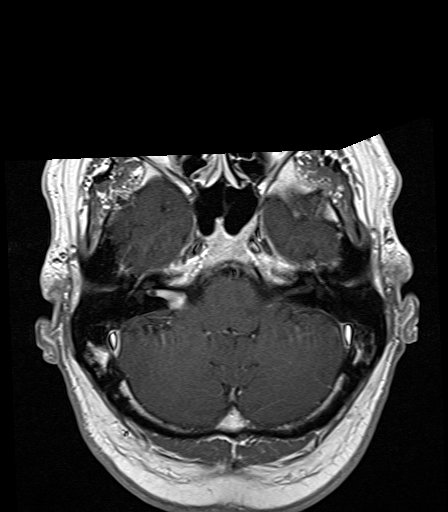
Axial 1.5 T MRI through the temporal bones and posterior fossa of a man; standard radiological display. The slices are somewhat oblique; heights and depths follow the stack.
Slice 8 of 11, post-gadolinium T1-weighted (3.3 mm spacing, numbered from below).
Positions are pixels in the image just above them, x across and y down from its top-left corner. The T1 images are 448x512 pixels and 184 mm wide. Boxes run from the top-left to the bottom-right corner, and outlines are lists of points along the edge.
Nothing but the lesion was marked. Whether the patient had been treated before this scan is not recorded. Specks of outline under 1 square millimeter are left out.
On the patient's right side there is an acoustic neuroma (vestibular schwannoma): outline [147, 290], [147, 294], [149, 294], [150, 296], [159, 296], [159, 297], [162, 297], [162, 298], [166, 299], [167, 300], [168, 309], [184, 309], [187, 306], [188, 298], [187, 298], [186, 293], [178, 293], [173, 290]. On this slice it is 18 mm along its longest axis and 8.8 mm across. It is bright after contrast. This slice clips the lower edge of the tumor.
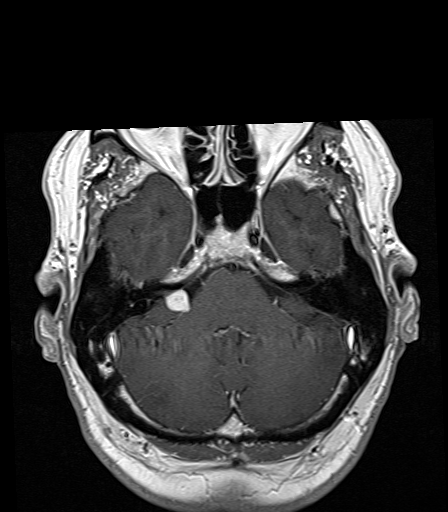
3.3 mm higher: slice 9/11.
Tumor: outline [165, 297], [165, 305], [167, 308], [169, 308], [169, 310], [172, 310], [174, 312], [191, 312], [188, 292], [186, 292], [185, 290], [180, 289], [177, 291], [169, 292], [167, 294], [167, 296]. On this slice it is 12 mm along its longest axis and 10 mm across. It enhances strongly and fairly evenly.
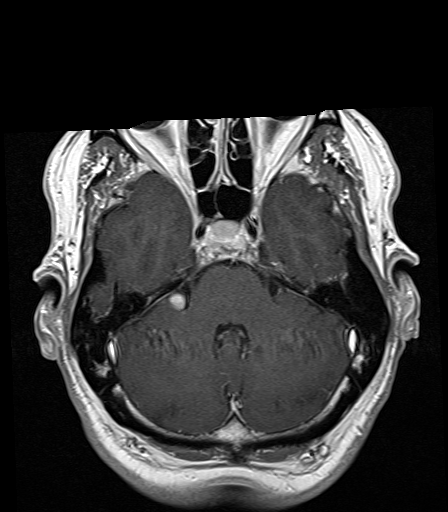
3.3 mm higher: slice 10/11.
Tumor: outline [172, 293], [168, 298], [169, 304], [171, 304], [177, 310], [183, 310], [185, 307], [185, 304], [187, 302], [187, 298], [181, 293]. On this slice it is 8.2 mm along its longest axis and 7.5 mm across. This is the highest slice with a tumor outline.
The tumor is at its widest on slice 8: 18 x 8.8 mm. Over all slices it is 9.9 mm tall, with a volume of 0.66 cm³.